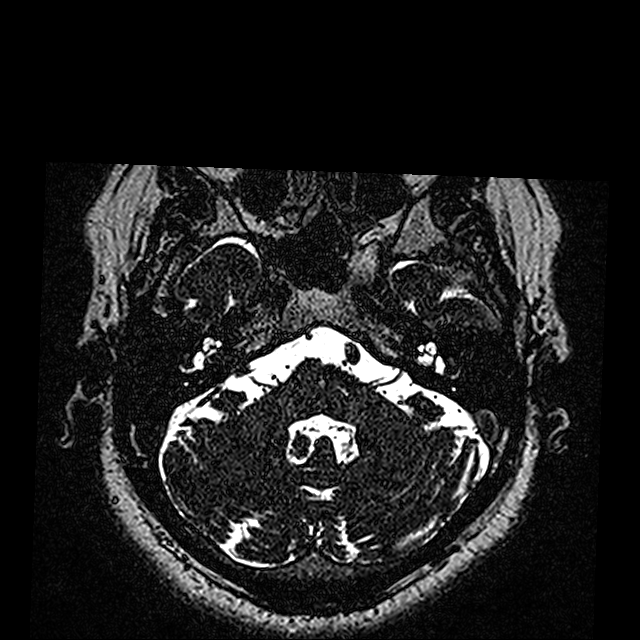
Axial 1.5 T MRI through the temporal bones and posterior fossa of a man; standard radiological display.
High-resolution T2-weighted (SPACE), slice 33 of 72 (counted upward, 0.6 mm apart).
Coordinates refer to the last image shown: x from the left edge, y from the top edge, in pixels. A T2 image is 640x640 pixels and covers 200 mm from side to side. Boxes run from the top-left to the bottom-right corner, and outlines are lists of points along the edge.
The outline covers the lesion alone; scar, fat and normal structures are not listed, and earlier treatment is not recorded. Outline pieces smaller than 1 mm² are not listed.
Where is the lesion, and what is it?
Right acoustic neuroma (vestibular schwannoma): outline (210,355), (211,361), (219,365), (222,369), (228,370), (234,373), (236,376), (241,377), (252,372), (248,366), (247,361), (238,355), (235,355), (233,353), (224,352), (222,350), (218,350), (217,352). It measures 14 x 6.3 mm on this slice (longest diameter and the width at right angles to it). Compared with the bright fluid it appears gray.
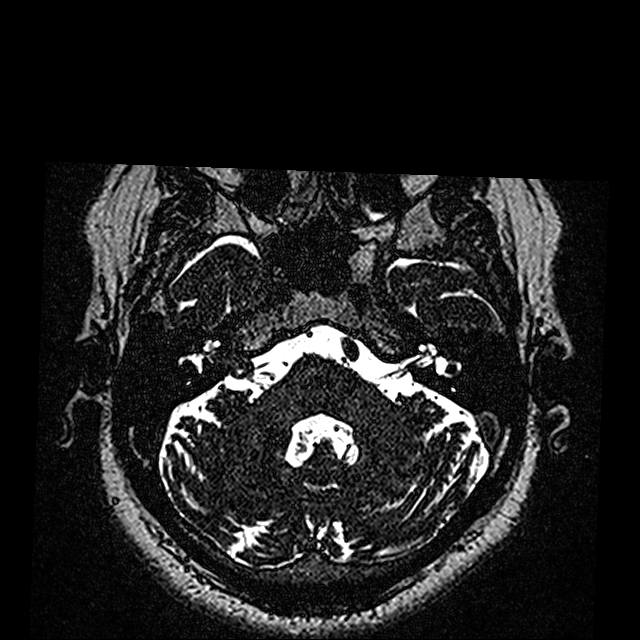
Slice 35 of 72, 1.2 mm higher.
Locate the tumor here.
Schwannoma, outline (211,355), (212,362), (228,367), (230,369), (231,376), (236,379), (247,379), (253,376), (254,373), (253,364), (248,358), (242,355), (238,355), (235,353), (227,353), (227,352), (217,352). It measures 15 x 7.5 mm on this slice (longest diameter and the width at right angles to it). Its signal is lower than that of CSF on this sequence.
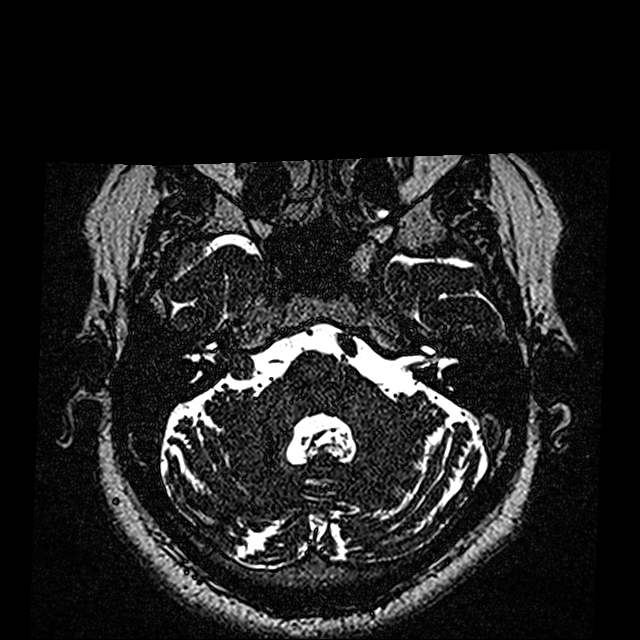
Slice 37 of 72, 1.2 mm higher.
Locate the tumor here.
Schwannoma, outline (215,355), (215,363), (218,363), (222,367), (224,367), (233,379), (250,380), (253,377), (254,362), (249,355), (232,352), (229,350), (220,351). It measures 14 x 8.9 mm on this slice (longest diameter and the width at right angles to it). Compared with the bright fluid it appears gray.
Largest axial size 15 x 7.5 mm, craniocaudal extent 6.6 mm, volume 0.33 cm³ (from the T2 outlines on all slices).